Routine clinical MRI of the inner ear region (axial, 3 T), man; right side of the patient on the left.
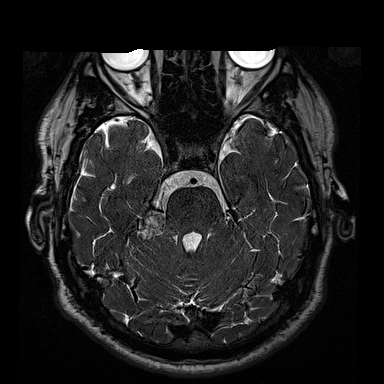
Slice 47 of 60, heavily T2-weighted (0.5 mm spacing, numbered from below).
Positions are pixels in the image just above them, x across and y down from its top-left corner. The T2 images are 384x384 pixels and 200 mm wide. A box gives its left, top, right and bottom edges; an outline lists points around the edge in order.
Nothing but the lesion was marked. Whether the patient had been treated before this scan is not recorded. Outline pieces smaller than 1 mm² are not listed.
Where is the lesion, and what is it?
On the patient's right side there is a vestibular schwannoma (acoustic neuroma): box [141, 209, 165, 241]. Longest in-plane diameter 17 mm, perpendicular width 14 mm. It is darker than the cerebrospinal fluid.
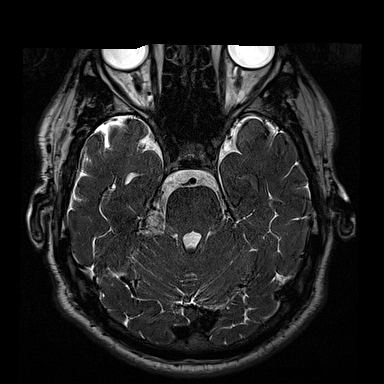
Slice 49 of 60, 1 mm higher.
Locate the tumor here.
Schwannoma, box [143, 208, 166, 236]. Longest in-plane diameter 16 mm, perpendicular width 14 mm.
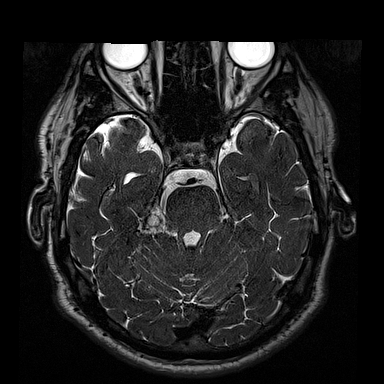
Slice 51 of 60, 1 mm higher.
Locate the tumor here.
Schwannoma, box [145, 205, 165, 235]. Longest in-plane diameter 16 mm, perpendicular width 10 mm. Compared with the bright fluid it appears gray.
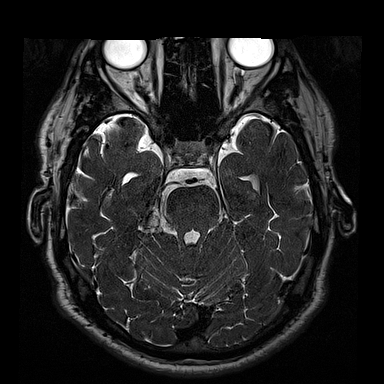
Slice 53 of 60, 1 mm higher.
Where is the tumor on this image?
Schwannoma, box [147, 207, 166, 234]. Longest in-plane diameter 14 mm, perpendicular width 10 mm.
These levels pass through the upper part of the tumor, which is 22 mm tall in all.